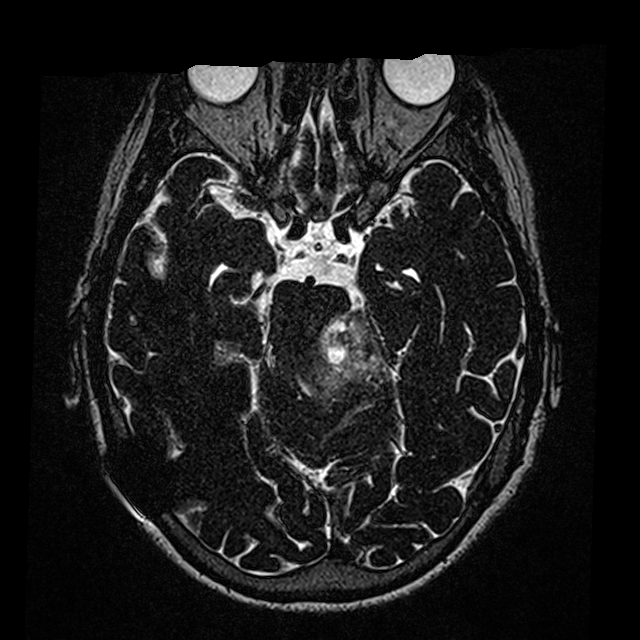
Routine clinical MRI of the inner ear region (axial, 1.5 T), woman; right side of the patient on the left.
T2-weighted 3D SPACE image, slice 81/104 from the bottom; slice spacing 0.6 mm.
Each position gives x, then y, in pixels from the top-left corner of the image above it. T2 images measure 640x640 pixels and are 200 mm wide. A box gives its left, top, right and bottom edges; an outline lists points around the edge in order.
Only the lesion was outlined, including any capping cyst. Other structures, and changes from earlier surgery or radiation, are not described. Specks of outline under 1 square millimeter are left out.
Vestibular schwannoma on the left, outline [330,316], [316,341], [327,364], [342,374], [363,371], [383,373], [385,357], [368,315], [362,310], [352,309]. It measures 24 x 20 mm on this slice (longest diameter and the width at right angles to it).
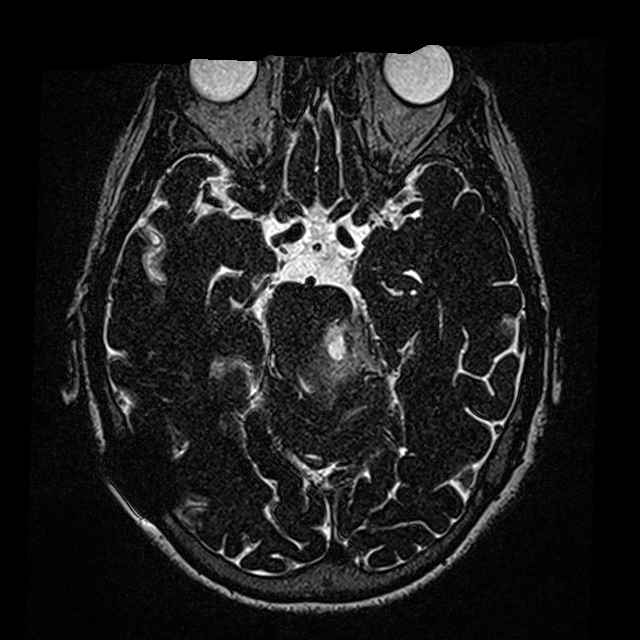
Slice 83 of 104.
The tumor on this image: outline [354,310], [351,310], [344,317], [330,320], [319,334], [319,344], [322,350], [333,361], [363,357], [370,354], [367,326], [363,324], [361,315], [355,313]. It measures 17 x 17 mm on this slice (longest diameter and the width at right angles to it).
These levels pass through the upper part of the tumor, which is 44 mm tall in all.